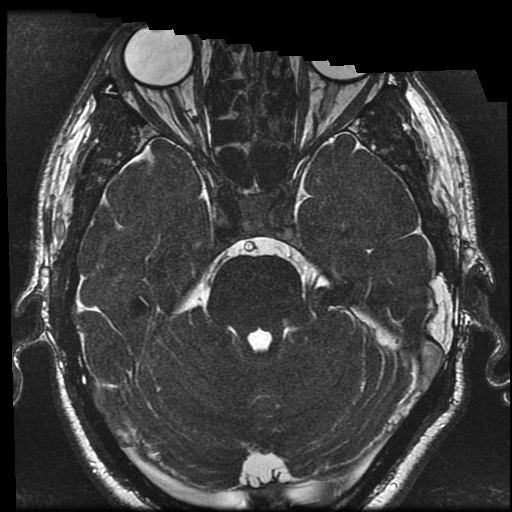
Routine clinical MRI of the inner ear region (axial, 1.5 T), male patient; right side of the patient on the left.
FIESTA, slice 45 of 64 (counted upward, 0.5 mm apart).
Findings:
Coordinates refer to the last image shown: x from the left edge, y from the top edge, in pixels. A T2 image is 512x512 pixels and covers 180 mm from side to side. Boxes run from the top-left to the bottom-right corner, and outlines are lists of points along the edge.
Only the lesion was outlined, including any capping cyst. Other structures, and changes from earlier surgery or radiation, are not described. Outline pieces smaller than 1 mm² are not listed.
On the patient's left side there is a vestibular schwannoma (acoustic neuroma): outline [335,284], [330,284], [328,287], [317,287], [312,291], [311,306], [313,311], [318,316], [324,316], [327,313], [327,307], [330,304], [343,304], [346,301], [346,295]. It measures 13 x 10 mm on this slice (longest diameter and the width at right angles to it). It is darker than the cerebrospinal fluid.
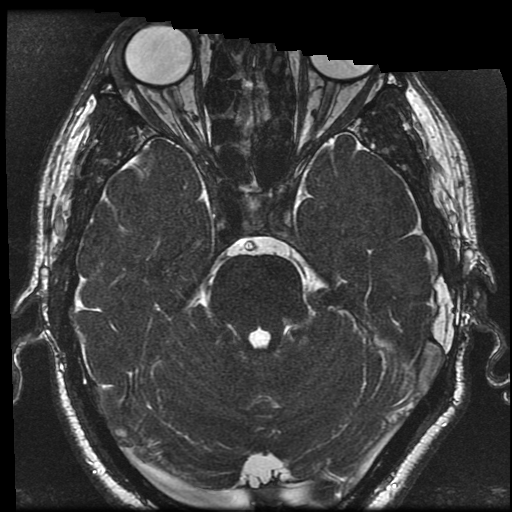
Slice 47 of 64.
Tumor: outline [340,297], [333,290], [321,289], [319,291], [313,291], [312,293], [310,293], [310,296], [309,296], [310,297], [310,303], [309,304], [315,312], [321,312], [328,305], [337,304], [340,301]. It measures 11 x 7.8 mm on this slice (longest diameter and the width at right angles to it). It is darker than the cerebrospinal fluid.
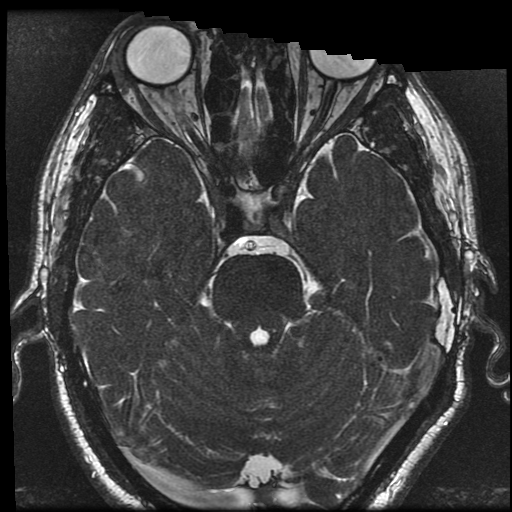
Slice 49 of 64.
Tumor: outline [319,289], [311,294], [311,296], [307,299], [307,302], [314,309], [320,309], [320,308], [325,309], [328,304], [328,297], [323,293], [323,291], [321,289]. It measures 7.5 x 7.4 mm on this slice (longest diameter and the width at right angles to it). Compared with the bright fluid it appears gray.
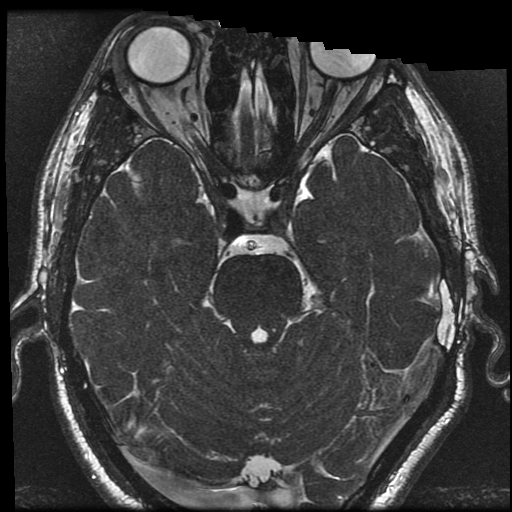
Slice 51 of 64.
Tumor: box {"left": 312, "top": 294, "right": 325, "bottom": 308}. It measures 5.6 x 4.6 mm on this slice (longest diameter and the width at right angles to it). This slice clips the upper edge of the tumor.
IMPRESSION:
These levels pass through the upper part of the tumor, which is 16 mm tall in all.